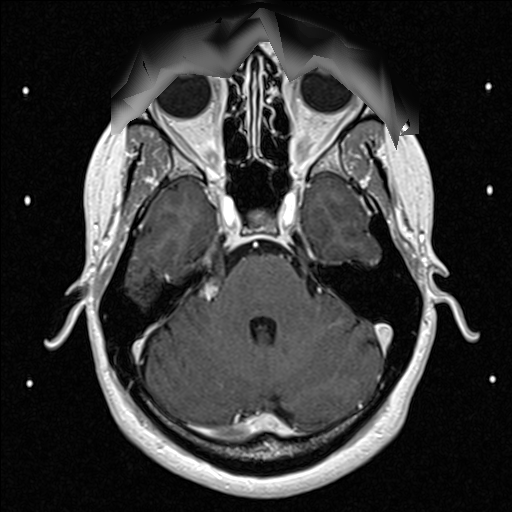
MRI through the posterior fossa, axial plane, 1.5 T. 46-year-old woman; planning study for stereotactic radiosurgery. Anterior is up and the patient's left is on the viewer's right.
Contrast-enhanced T1-weighted image, slice 44/120 from the bottom; slice spacing 1.5 mm.
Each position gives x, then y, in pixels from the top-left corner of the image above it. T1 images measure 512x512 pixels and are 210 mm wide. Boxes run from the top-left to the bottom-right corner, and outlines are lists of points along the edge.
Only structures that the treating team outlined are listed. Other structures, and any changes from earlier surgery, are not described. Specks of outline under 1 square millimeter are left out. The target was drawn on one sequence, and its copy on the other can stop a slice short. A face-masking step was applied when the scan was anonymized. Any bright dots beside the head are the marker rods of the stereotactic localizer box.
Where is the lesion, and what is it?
Vestibular schwannoma on the right, outline [206,282], [209,282], [214,284], [219,288], [217,295], [212,299], [205,298], [203,290]. It measures 7 x 6.8 mm on this slice (longest diameter and the width at right angles to it). It enhances and is brighter than brain.
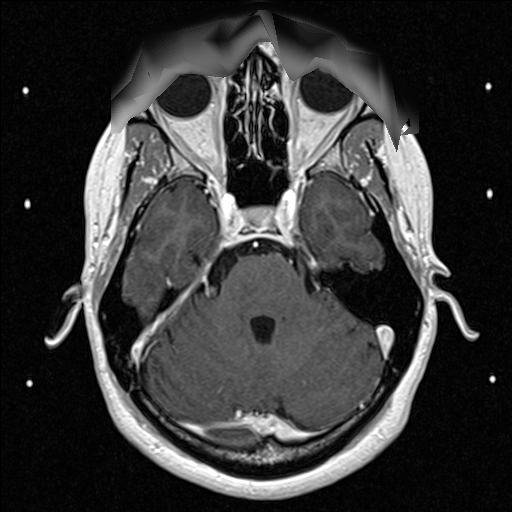
Slice 45 of 120, contrast-enhanced T1-weighted.
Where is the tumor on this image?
The tumor on this image: box {"left": 207, "top": 286, "right": 216, "bottom": 292}. It measures 3.5 x 2.9 mm on this slice (longest diameter and the width at right angles to it). This slice clips the upper edge of the tumor.
These levels pass through the upper part of a right vestibular schwannoma that spans 14 mm from bottom to top.